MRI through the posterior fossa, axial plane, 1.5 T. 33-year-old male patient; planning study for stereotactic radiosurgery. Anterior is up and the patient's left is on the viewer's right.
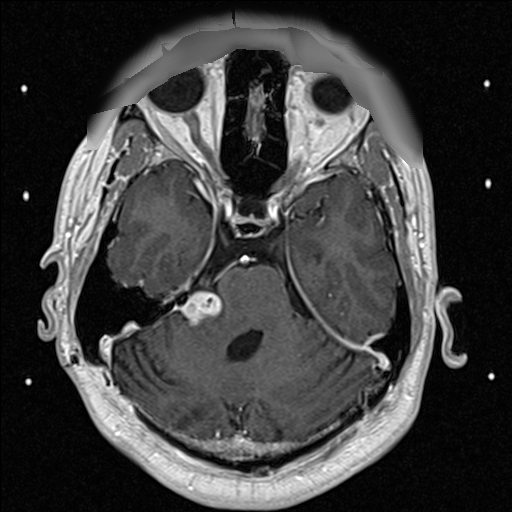
Post-gadolinium T1-weighted image, slice 41/120 from the bottom; slice spacing 1.5 mm.
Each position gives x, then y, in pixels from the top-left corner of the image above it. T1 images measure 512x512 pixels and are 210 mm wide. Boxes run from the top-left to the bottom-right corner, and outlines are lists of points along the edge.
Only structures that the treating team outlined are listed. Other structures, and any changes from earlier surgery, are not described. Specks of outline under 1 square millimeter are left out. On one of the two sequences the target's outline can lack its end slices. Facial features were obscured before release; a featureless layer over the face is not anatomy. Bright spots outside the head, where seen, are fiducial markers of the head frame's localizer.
Vestibular schwannoma (acoustic neuroma) on the right, box {"left": 181, "top": 291, "right": 222, "bottom": 328}. It measures 17 x 15 mm on this slice (longest diameter and the width at right angles to it). It enhances unevenly, with darker areas inside.
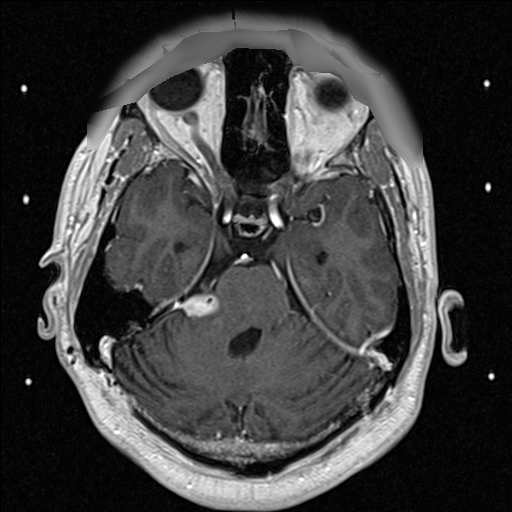
Slice 42 of 120, post-gadolinium T1-weighted.
The tumor on this image: box {"left": 181, "top": 294, "right": 219, "bottom": 317}. It measures 16 x 9 mm on this slice (longest diameter and the width at right angles to it). The lesion enhances.
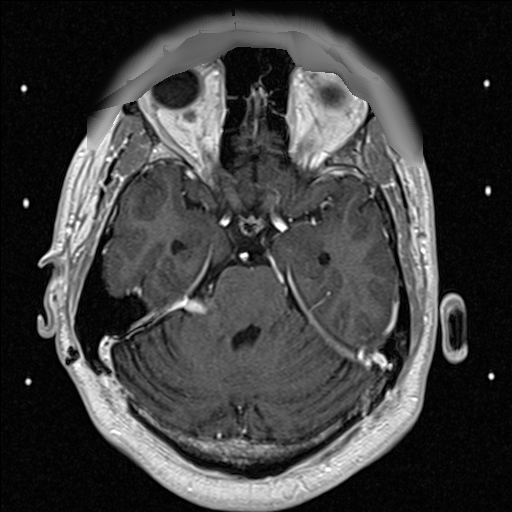
Slice 43 of 120, post-gadolinium T1-weighted.
The tumor on this image: box {"left": 185, "top": 300, "right": 207, "bottom": 314}. It measures 9 x 5.5 mm on this slice (longest diameter and the width at right angles to it). It enhances strongly and fairly evenly.
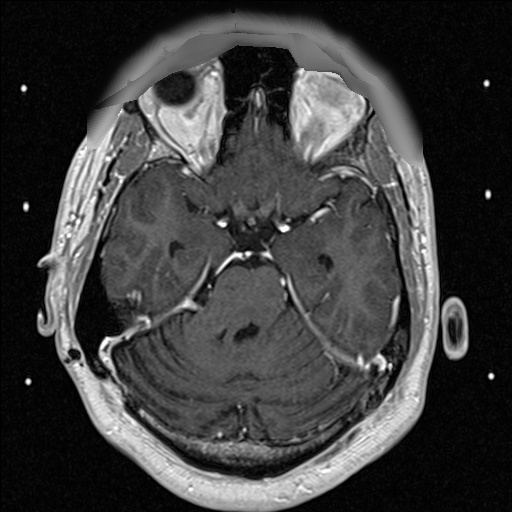
Slice 44 of 120, post-gadolinium T1-weighted.
The tumor on this image: box {"left": 185, "top": 299, "right": 198, "bottom": 309}. It measures 5.4 x 3.6 mm on this slice (longest diameter and the width at right angles to it). This slice clips the upper edge of the tumor.
These levels pass through the upper part of the tumor, which is 22 mm tall in all.